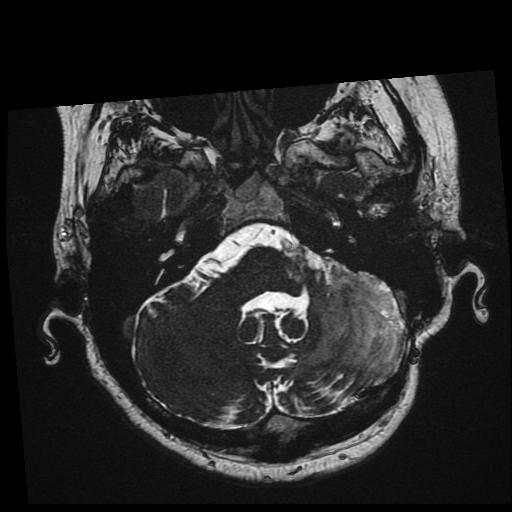
Routine MRI of the internal auditory meatuses and cerebellopontine angles, axial plane, 1.5 T, female patient. The patient's left is on the viewer's right.
Heavily T2-weighted 3D FIESTA image, slice 32/72 from the bottom; slice spacing 0.5 mm.
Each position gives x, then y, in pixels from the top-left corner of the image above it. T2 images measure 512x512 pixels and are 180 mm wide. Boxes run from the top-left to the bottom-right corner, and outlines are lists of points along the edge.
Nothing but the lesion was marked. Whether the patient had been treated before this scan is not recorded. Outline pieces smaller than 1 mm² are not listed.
On the patient's left side there is an acoustic neuroma (vestibular schwannoma): box left=304, top=250, right=326, bottom=271. On this slice it is 9.7 mm along its longest axis and 6 mm across.
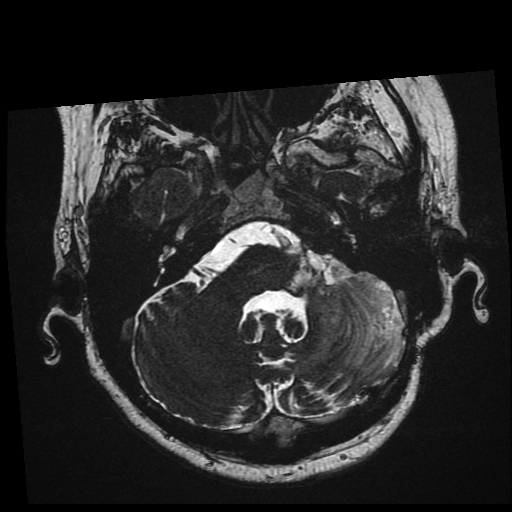
1 mm higher: slice 34/72.
The tumor on this image: outline [330, 253], [326, 255], [320, 255], [312, 252], [311, 250], [305, 251], [301, 256], [299, 266], [293, 273], [292, 279], [287, 282], [284, 287], [293, 295], [298, 294], [302, 289], [315, 288], [330, 263]. On this slice it is 20 mm along its longest axis and 13 mm across.
These levels pass through the lower part of a left acoustic neuroma (vestibular schwannoma) that spans 18 mm from bottom to top.